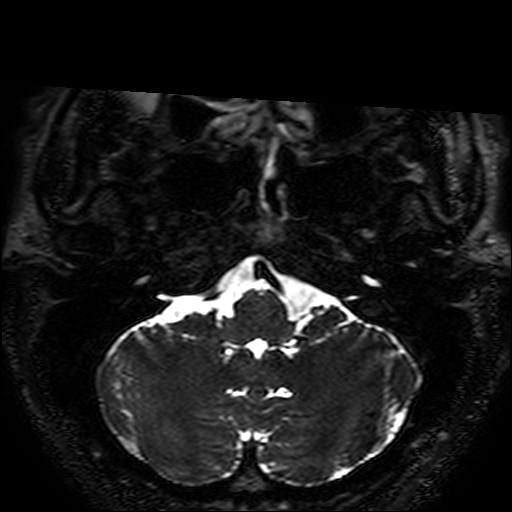
Routine MRI of the internal auditory meatuses and cerebellopontine angles, axial plane, 3 T, male patient. The patient's left is on the viewer's right.
Slice 25 of 75, heavily T2-weighted (0.5 mm spacing, numbered from below).
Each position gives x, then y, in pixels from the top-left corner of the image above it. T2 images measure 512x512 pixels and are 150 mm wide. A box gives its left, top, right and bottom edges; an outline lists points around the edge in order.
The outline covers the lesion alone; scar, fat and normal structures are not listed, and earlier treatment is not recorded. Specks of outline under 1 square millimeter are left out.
Right acoustic neuroma (vestibular schwannoma): box [174, 308, 181, 317]. On this slice it is 2.8 mm along its longest axis and 2.1 mm across. The tumor's outline begins on this slice and continues upward.
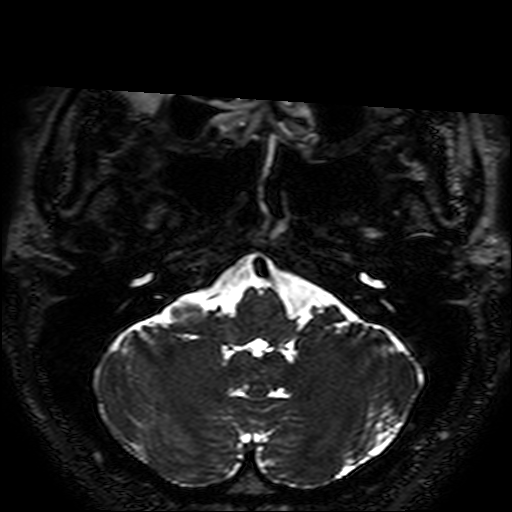
Slice 27 of 75, 1 mm higher.
Tumor: box [171, 299, 202, 331]. On this slice it is 10 mm along its longest axis and 7.9 mm across. Compared with the bright fluid it appears gray.
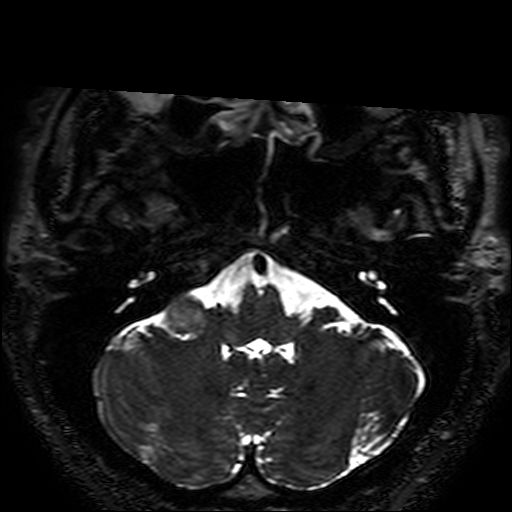
Slice 29 of 75, 1 mm higher.
Tumor: box [166, 296, 205, 333]. On this slice it is 13 mm along its longest axis and 11 mm across.
These levels pass through the lower part of the tumor, which is 16 mm tall in all.